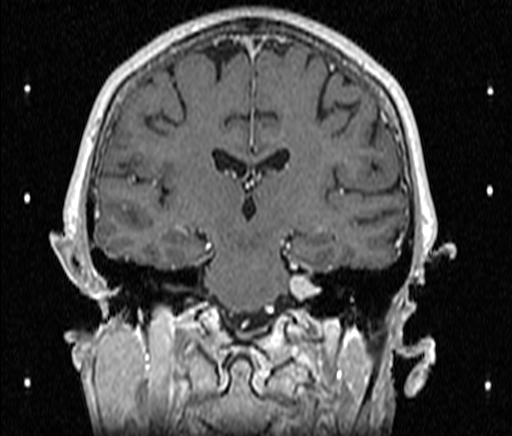
68-year-old woman. Coronal views rebuilt from the axial 3D planning MRI (1.5 T), patient's right on the left.
Contrast-enhanced T1-weighted, coronal plane.
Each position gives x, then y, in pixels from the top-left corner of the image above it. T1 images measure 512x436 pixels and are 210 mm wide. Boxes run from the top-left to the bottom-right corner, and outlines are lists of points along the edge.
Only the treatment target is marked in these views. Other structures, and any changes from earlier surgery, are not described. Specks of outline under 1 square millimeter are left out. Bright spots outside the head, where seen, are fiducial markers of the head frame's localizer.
There is a left-sided vestibular schwannoma (acoustic neuroma), box (x1=290 y1=273 x2=321 y2=299). It measures 13 mm from side to side and 11 mm from top to bottom in this plane. The lesion enhances fairly homogeneously.
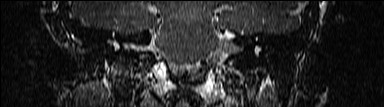
The same plane, high-resolution T2-weighted.
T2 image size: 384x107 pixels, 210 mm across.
Schwannoma, box (x1=219 y1=37 x2=242 y2=56). It measures 13 mm from side to side and 10 mm from top to bottom in this plane. It is darker than the cerebrospinal fluid.
Overall extent on T1: 15 mm transverse, 11 mm anteroposterior, 12 mm craniocaudal. Volume 0.61 cm³.